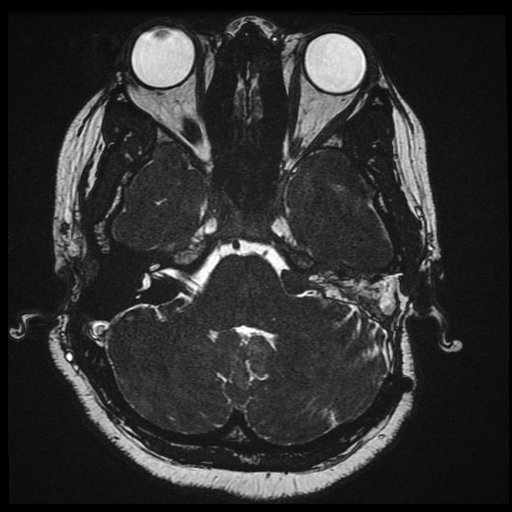
Routine clinical MRI of the inner ear region (axial, 1.5 T), female patient; right side of the patient on the left.
Heavily T2-weighted 3D FIESTA image, slice 38/64 from the bottom; slice spacing 0.5 mm.
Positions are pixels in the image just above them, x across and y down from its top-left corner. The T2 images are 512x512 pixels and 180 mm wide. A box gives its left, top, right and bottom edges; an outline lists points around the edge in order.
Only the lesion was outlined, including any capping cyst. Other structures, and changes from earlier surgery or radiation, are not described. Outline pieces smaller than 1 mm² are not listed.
Left vestibular schwannoma: box {"left": 281, "top": 270, "right": 324, "bottom": 295}. Longest in-plane diameter 16 mm, perpendicular width 8.4 mm. It is darker than the cerebrospinal fluid.
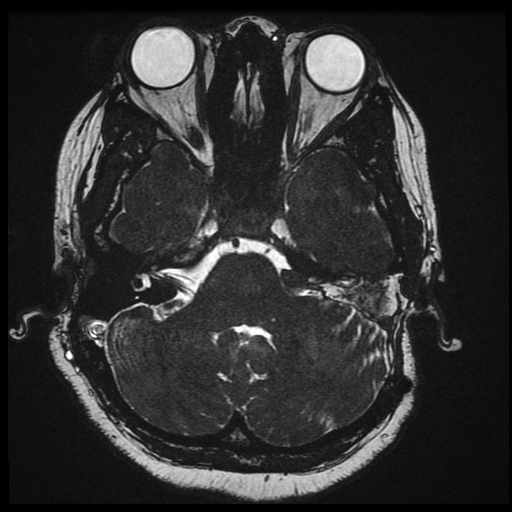
Slice 40 of 64, 1 mm higher.
Schwannoma, box {"left": 282, "top": 269, "right": 322, "bottom": 294}. Longest in-plane diameter 16 mm, perpendicular width 8.6 mm. It is darker than the cerebrospinal fluid.
These levels pass through the middle part of the tumor, which is 15 mm tall in all.